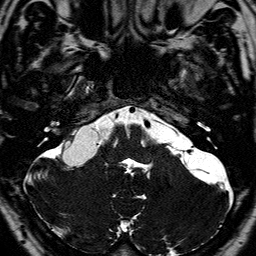
Axial MRI of the internal auditory canals at 1.5 T in a man, from routine clinical care. The patient's right is on the left of the image.
High-resolution T2-weighted (DRIVE) image, slice 14/40 from the bottom; slice spacing 0.7 mm.
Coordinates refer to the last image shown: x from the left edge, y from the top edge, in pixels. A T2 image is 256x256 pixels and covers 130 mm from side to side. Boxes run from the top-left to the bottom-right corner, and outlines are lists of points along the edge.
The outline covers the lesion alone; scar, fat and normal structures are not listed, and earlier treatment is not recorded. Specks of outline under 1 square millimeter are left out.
Acoustic neuroma (vestibular schwannoma) on the right, box [62, 124, 99, 168]. It measures 25 x 18 mm on this slice (longest diameter and the width at right angles to it).
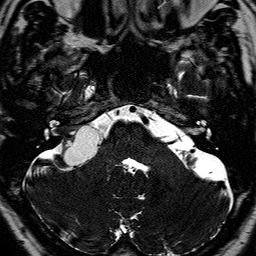
Slice 16 of 40.
Schwannoma, box [55, 124, 102, 167]. It measures 25 x 24 mm on this slice (longest diameter and the width at right angles to it).
Largest axial size 25 x 24 mm, craniocaudal extent 24 mm, volume 5.1 cm³ (from the T2 outlines on all slices).